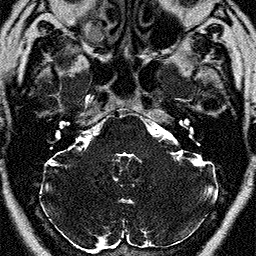
Routine clinical MRI of the inner ear region (axial, 1 T), female patient; right side of the patient on the left.
Slice 13 of 30, thin-slice T2-weighted (0.7 mm spacing, numbered from below).
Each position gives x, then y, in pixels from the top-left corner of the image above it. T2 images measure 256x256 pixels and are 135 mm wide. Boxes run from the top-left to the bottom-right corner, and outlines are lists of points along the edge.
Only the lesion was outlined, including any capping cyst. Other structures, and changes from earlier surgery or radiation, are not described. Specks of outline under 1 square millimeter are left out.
Vestibular schwannoma on the right, box (x1=64 y1=128 x2=79 y2=138). On this slice it is 9 mm along its longest axis and 4.9 mm across. This is the lowest slice with a tumor outline.
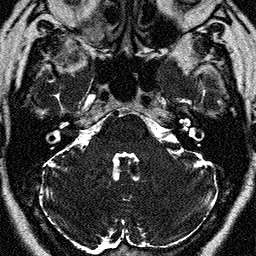
1.4 mm higher: slice 15/30.
Schwannoma, outline (61,131), (62,135), (66,135), (68,137), (76,138), (80,135), (80,132), (78,129), (63,129). On this slice it is 10 mm along its longest axis and 5.1 mm across. Its signal is lower than that of CSF on this sequence.
Largest axial size 10 x 5.1 mm, craniocaudal extent 2.8 mm, volume 0.09 cm³ (from the T2 outlines on all slices).